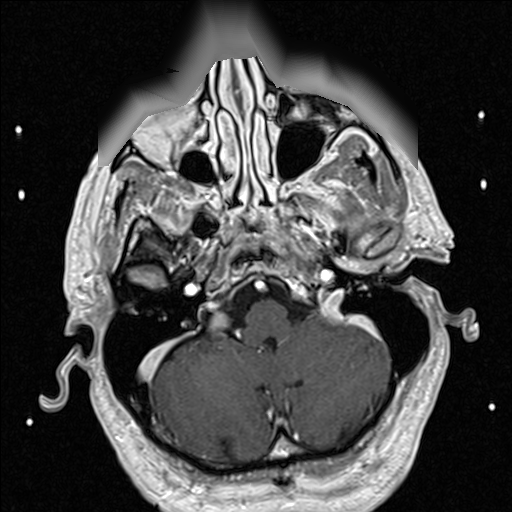
MRI through the posterior fossa, axial plane, 1.5 T. 58-year-old man; planning study for stereotactic radiosurgery. Anterior is up and the patient's left is on the viewer's right.
Slice 38 of 120, post-gadolinium T1-weighted (1.5 mm spacing, numbered from below).
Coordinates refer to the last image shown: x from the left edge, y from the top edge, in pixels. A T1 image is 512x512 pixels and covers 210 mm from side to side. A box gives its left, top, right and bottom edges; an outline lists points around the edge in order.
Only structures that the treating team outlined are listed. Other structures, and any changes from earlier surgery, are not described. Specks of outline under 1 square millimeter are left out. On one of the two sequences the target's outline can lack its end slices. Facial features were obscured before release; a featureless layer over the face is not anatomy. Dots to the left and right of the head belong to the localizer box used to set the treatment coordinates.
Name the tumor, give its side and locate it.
Right vestibular schwannoma (acoustic neuroma): outline [215,314], [217,312], [225,314], [227,319], [227,327], [217,328], [215,330], [213,329], [211,326]. It measures 7.7 x 7 mm on this slice (longest diameter and the width at right angles to it). It enhances and is brighter than brain. The tumor's outline begins on this slice and continues upward.
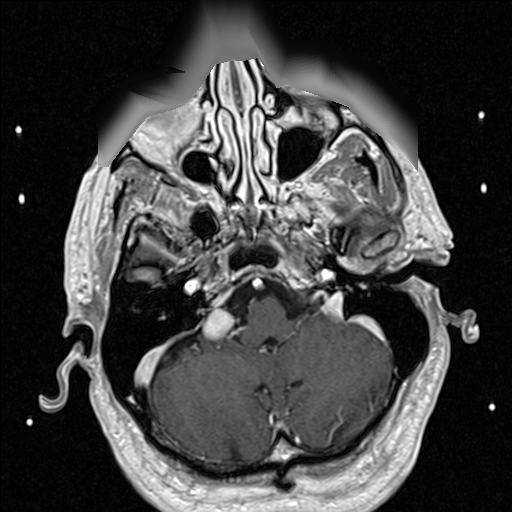
Next slice up, post-gadolinium T1-weighted (39 of 120).
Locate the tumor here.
The tumor on this image: outline [232,316], [235,320], [235,322], [225,336], [216,340], [210,339], [205,336], [203,330], [203,326], [213,310], [221,309], [227,312]. It measures 14 x 12 mm on this slice (longest diameter and the width at right angles to it). Enhancement is strong and mostly uniform.
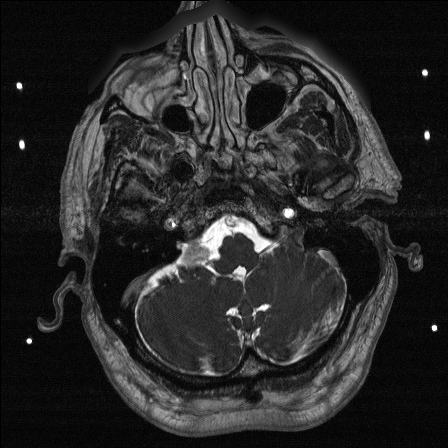
Nearly the same level, heavily T2-weighted 3D CISS, slice 17/80.
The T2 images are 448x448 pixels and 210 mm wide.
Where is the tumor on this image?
The tumor on this image: outline [204,249], [206,252], [205,257], [200,263], [189,266], [185,263], [184,256], [191,244], [196,244], [201,246]. It measures 11 x 9.6 mm on this slice (longest diameter and the width at right angles to it). It is darker than the cerebrospinal fluid.
These levels pass through the lower part of the tumor, which is 24 mm tall in all.